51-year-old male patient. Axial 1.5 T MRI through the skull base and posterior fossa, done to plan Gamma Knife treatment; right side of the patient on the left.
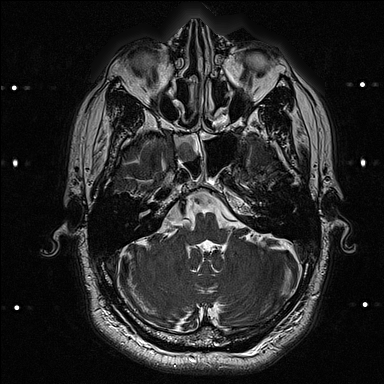
Thin-slice T2-weighted TSE, slice 13 of 40 (counted upward, 1.5 mm apart).
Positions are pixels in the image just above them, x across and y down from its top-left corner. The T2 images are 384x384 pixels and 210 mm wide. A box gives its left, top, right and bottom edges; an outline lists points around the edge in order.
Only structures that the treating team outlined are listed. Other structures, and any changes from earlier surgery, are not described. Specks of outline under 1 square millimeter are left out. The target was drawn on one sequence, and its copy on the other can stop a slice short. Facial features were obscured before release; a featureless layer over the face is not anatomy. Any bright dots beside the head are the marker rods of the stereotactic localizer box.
Right cochlea: box {"left": 140, "top": 210, "right": 150, "bottom": 217}.
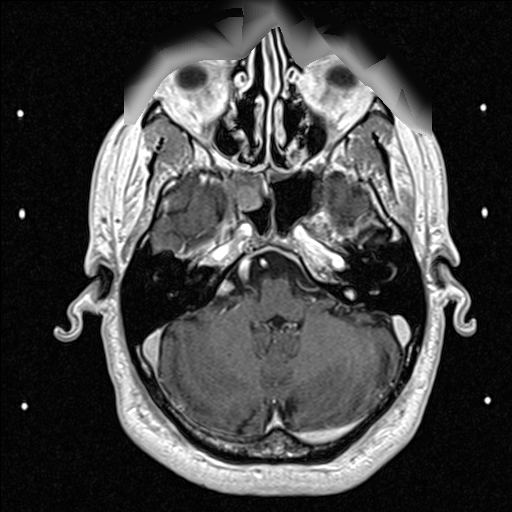
Contrast-enhanced T1-weighted image at about the same level (slice 39 of 120).
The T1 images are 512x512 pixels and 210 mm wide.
On the patient's right side there is a vestibular schwannoma: box {"left": 218, "top": 281, "right": 234, "bottom": 295}. On this slice it is 7 mm along its longest axis and 5 mm across. It enhances and is brighter than brain. The tumor's outline begins on this slice and continues upward.
Right cochlea: 2 parts, box {"left": 188, "top": 276, "right": 198, "bottom": 284}; box {"left": 197, "top": 275, "right": 201, "bottom": 281}.
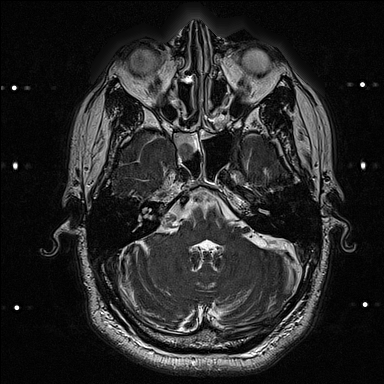
Slice 14 of 40, thin-slice T2-weighted TSE.
The tumor on this image: outline [176,217], [175,220], [171,226], [166,228], [161,226], [159,220], [155,220], [153,218], [154,216], [162,216], [166,212], [169,212]. On this slice it is 13 mm along its longest axis and 8.7 mm across. Its signal is lower than that of CSF on this sequence.
Right cochlea: 2 parts, box {"left": 142, "top": 207, "right": 147, "bottom": 213}; box {"left": 148, "top": 208, "right": 152, "bottom": 213}.
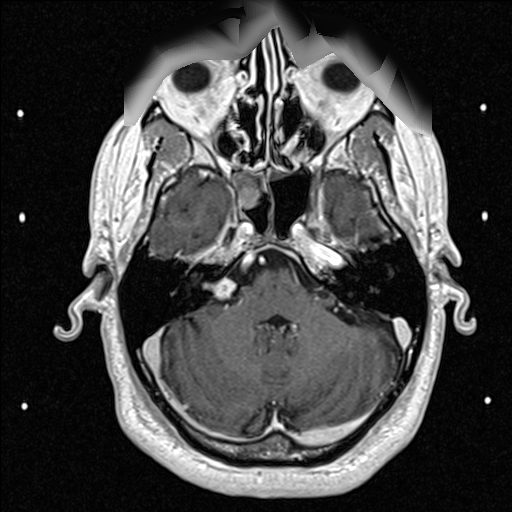
Contrast-enhanced T1-weighted image at about the same level (slice 40 of 120).
The tumor on this image: outline [204,287], [205,284], [217,284], [223,278], [227,277], [236,284], [235,289], [232,293], [230,297], [223,299], [219,299], [215,297], [212,289], [207,289]. On this slice it is 14 mm along its longest axis and 8.9 mm across. The lesion enhances.
Right cochlea: 2 parts, box {"left": 191, "top": 272, "right": 198, "bottom": 280}; box {"left": 199, "top": 274, "right": 204, "bottom": 279}.
These levels pass through the lower part of the tumor, which is 9 mm tall in all.
At their closest over all slices, the outlines of the tumor and the cochlea are 2 mm apart.